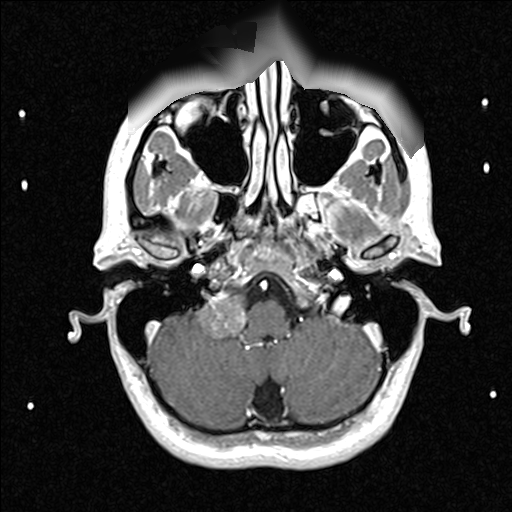
MRI through the posterior fossa, axial plane, 1.5 T. 37-year-old female patient; planning study for stereotactic radiosurgery. Anterior is up and the patient's left is on the viewer's right.
Slice 34 of 120, contrast-enhanced T1-weighted 3D gradient-echo (1.5 mm spacing, numbered from below).
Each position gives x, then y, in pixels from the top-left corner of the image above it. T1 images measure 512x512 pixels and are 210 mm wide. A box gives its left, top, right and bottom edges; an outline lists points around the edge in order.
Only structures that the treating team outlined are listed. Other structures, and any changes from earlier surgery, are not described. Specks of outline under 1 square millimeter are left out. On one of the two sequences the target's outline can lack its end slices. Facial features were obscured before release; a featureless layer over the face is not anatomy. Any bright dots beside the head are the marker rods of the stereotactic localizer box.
Vestibular schwannoma on the right, box {"left": 200, "top": 296, "right": 247, "bottom": 338}. It measures 20 x 17 mm on this slice (longest diameter and the width at right angles to it). The lesion enhances fairly homogeneously.
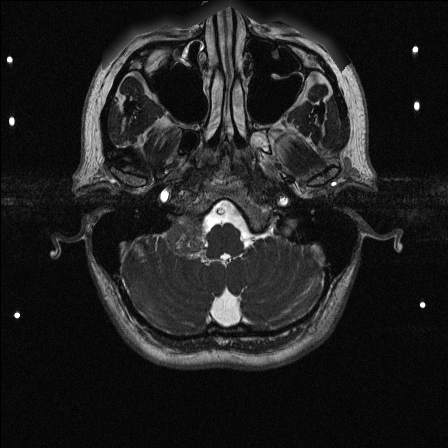
Nearly the same level, heavily T2-weighted 3D CISS, slice 19/80.
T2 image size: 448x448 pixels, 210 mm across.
The tumor on this image: box {"left": 166, "top": 222, "right": 206, "bottom": 256}. It measures 19 x 16 mm on this slice (longest diameter and the width at right angles to it). It is darker than the cerebrospinal fluid.
This level passes through the lower part of the tumor, which is 24 mm tall in all.